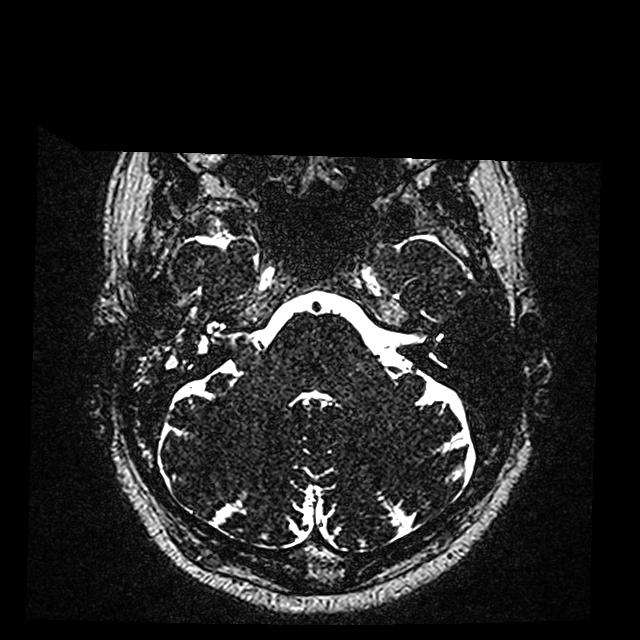
Axial 1.5 T MRI through the temporal bones and posterior fossa of a male patient; standard radiological display.
Slice 31 of 72, high-resolution T2-weighted (SPACE) (0.6 mm spacing, numbered from below).
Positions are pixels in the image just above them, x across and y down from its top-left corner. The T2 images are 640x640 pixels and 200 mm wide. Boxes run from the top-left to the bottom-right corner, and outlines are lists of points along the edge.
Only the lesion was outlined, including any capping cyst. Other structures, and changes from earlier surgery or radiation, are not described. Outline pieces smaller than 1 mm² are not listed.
On the patient's right side there is a vestibular schwannoma (acoustic neuroma): outline [220,342], [221,351], [228,355], [231,364], [234,367], [238,368], [238,370], [250,371], [258,366], [260,362], [260,353], [257,347], [252,342], [246,341], [245,338], [240,338], [234,341], [229,337], [224,337], [222,342]. Longest in-plane diameter 14 mm, perpendicular width 9.7 mm. It is darker than the cerebrospinal fluid.
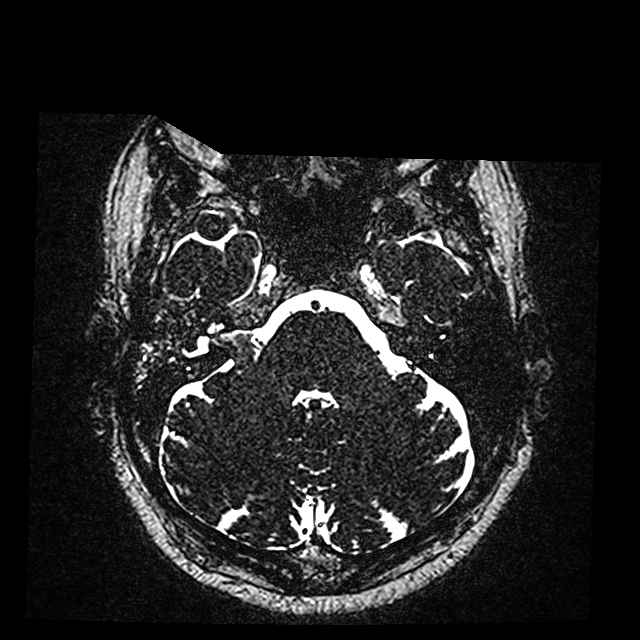
1.2 mm higher: slice 33/72.
The tumor on this image: outline [238,333], [235,336], [229,338], [226,341], [225,346], [229,350], [231,357], [236,362], [238,368], [245,369], [251,363], [251,360], [254,356], [254,352], [251,346], [251,334]. Longest in-plane diameter 12 mm, perpendicular width 9.7 mm.
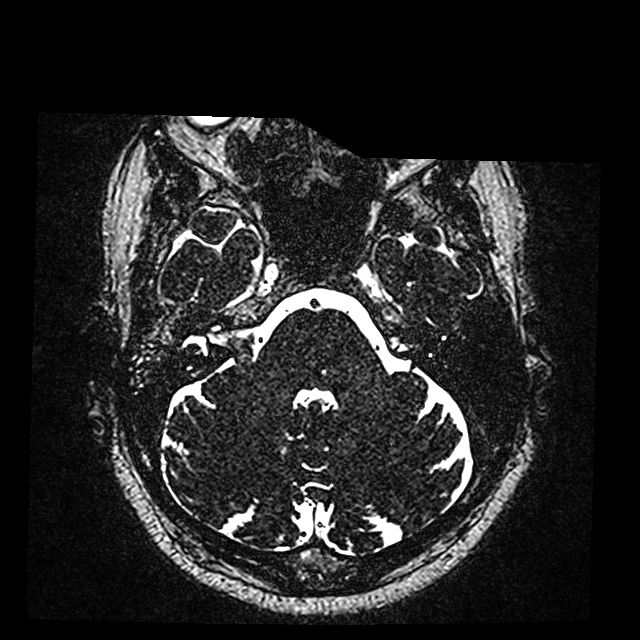
1.2 mm higher: slice 35/72.
The tumor on this image: outline [230,339], [229,349], [231,350], [231,352], [233,354], [233,359], [234,359], [235,363], [239,364], [242,367], [249,367], [251,365], [252,355], [253,355], [253,349], [251,346], [251,341], [250,340], [242,340], [242,339]. Longest in-plane diameter 10 mm, perpendicular width 7.9 mm.
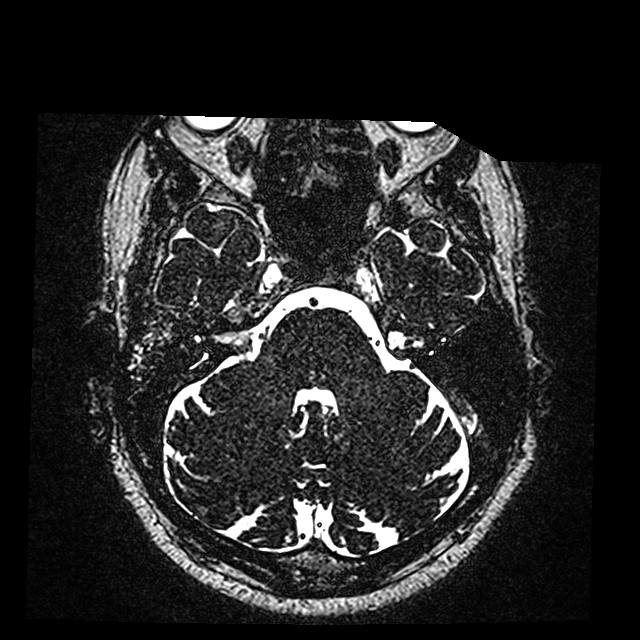
1.2 mm higher: slice 37/72.
The tumor on this image: box {"left": 237, "top": 340, "right": 252, "bottom": 353}. Longest in-plane diameter 5.3 mm, perpendicular width 3.2 mm. The tumor's outline ends on this slice.
The tumor is at its widest on slice 31: 14 x 9.7 mm. Over all slices it is 8.4 mm tall, with a volume of 0.37 cm³.